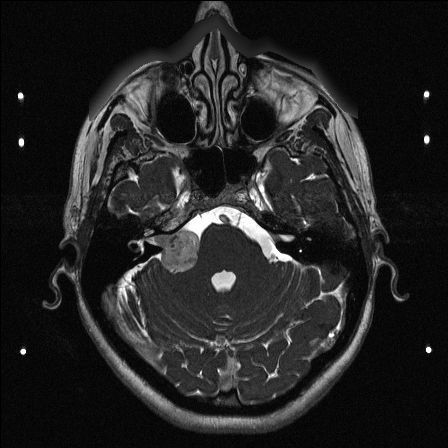
Stereotactic planning MRI (1.5 T), axial, 53-year-old woman. Standard radiological display.
Slice 19 of 80, heavily T2-weighted 3D CISS (1.5 mm spacing, numbered from below).
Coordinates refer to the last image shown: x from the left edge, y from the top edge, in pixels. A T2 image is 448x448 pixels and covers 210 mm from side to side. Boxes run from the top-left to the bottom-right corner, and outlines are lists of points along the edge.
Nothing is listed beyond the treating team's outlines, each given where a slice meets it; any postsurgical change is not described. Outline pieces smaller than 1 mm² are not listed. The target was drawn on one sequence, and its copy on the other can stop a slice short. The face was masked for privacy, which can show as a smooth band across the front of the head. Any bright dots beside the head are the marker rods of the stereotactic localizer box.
On the patient's right side there is an acoustic neuroma (vestibular schwannoma): outline (x=197, y=235), (x=200, y=244), (x=198, y=259), (x=194, y=266), (x=189, y=270), (x=181, y=273), (x=168, y=270), (x=164, y=268), (x=161, y=263), (x=163, y=248), (x=155, y=243), (x=155, y=237), (x=172, y=234), (x=182, y=230), (x=189, y=231). On this slice it is 23 mm along its longest axis and 22 mm across. It is darker than the cerebrospinal fluid.
Cochlea on the right, box x1=144, y1=229, x2=153, y2=236.
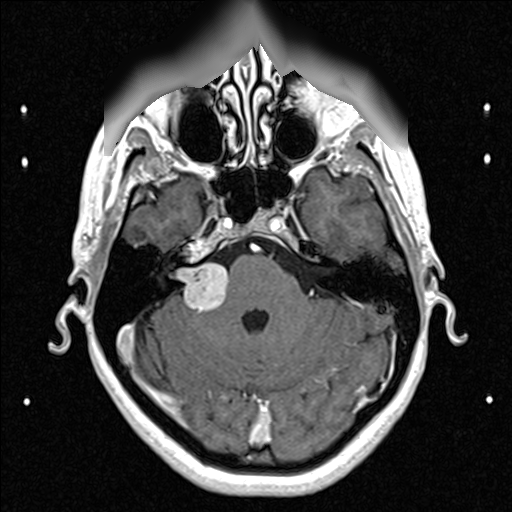
Nearly the same level, T1-weighted with contrast, slice 39/120.
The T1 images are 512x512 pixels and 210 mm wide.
Schwannoma, outline (x=224, y=301), (x=217, y=308), (x=207, y=312), (x=190, y=308), (x=184, y=300), (x=186, y=283), (x=176, y=278), (x=177, y=270), (x=196, y=268), (x=208, y=263), (x=224, y=267), (x=229, y=278). On this slice it is 23 mm along its longest axis and 22 mm across. It enhances and is brighter than brain.
Cochlea on the right, box x1=165, y1=261, x2=175, y2=269.
Right acoustic neuroma (vestibular schwannoma), 23 x 22 mm at its widest on T1, 18 mm craniocaudally; volume 3.4 cm³.
The shortest distance from the tumor to the cochlea, over all slices, is 2.1 mm.